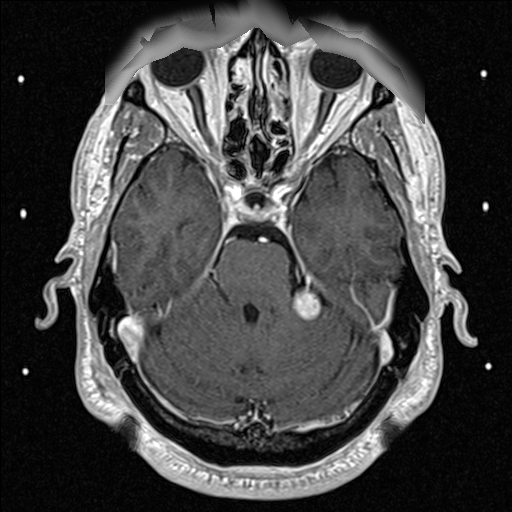
MRI through the posterior fossa, axial plane, 1.5 T. 60-year-old male patient; planning study for stereotactic radiosurgery. Anterior is up and the patient's left is on the viewer's right.
Slice 40 of 120, contrast-enhanced T1-weighted 3D gradient-echo (1.5 mm spacing, numbered from below).
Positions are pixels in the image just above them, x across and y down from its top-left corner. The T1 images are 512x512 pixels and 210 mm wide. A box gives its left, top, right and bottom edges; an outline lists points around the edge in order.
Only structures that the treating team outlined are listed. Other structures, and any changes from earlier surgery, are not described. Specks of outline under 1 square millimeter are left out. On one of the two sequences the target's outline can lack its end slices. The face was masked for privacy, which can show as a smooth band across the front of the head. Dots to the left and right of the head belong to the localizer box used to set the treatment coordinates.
Left vestibular schwannoma: outline [304, 291], [309, 292], [315, 295], [316, 298], [318, 300], [320, 305], [318, 314], [311, 320], [304, 319], [300, 316], [293, 308], [296, 294], [301, 293]. It measures 12 x 10 mm on this slice (longest diameter and the width at right angles to it). The lesion enhances fairly homogeneously.
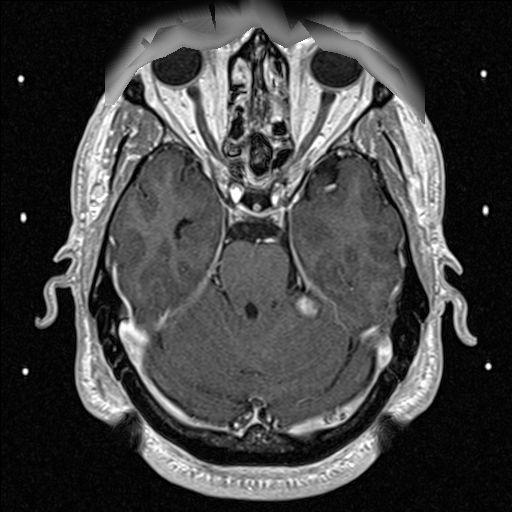
Contrast-enhanced T1-weighted 3D gradient-echo, one slice higher (41/120).
Schwannoma, outline [297, 304], [299, 300], [303, 297], [306, 298], [313, 302], [313, 309], [317, 310], [316, 313], [315, 314], [304, 314]. It measures 8.8 x 6 mm on this slice (longest diameter and the width at right angles to it). It enhances and is brighter than brain. The tumor's outline ends on this slice.
These levels pass through the upper part of a left vestibular schwannoma that spans 27 mm from bottom to top.